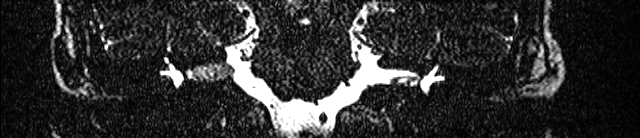
Routine MRI of the internal auditory meatuses and cerebellopontine angles, coronal plane, 1.5 T, man. The patient's left is on the viewer's right. These are multiplanar reformats.
Thin-slice T2-weighted, slice 64 of 136 (counted from the front, 0.4 mm apart).
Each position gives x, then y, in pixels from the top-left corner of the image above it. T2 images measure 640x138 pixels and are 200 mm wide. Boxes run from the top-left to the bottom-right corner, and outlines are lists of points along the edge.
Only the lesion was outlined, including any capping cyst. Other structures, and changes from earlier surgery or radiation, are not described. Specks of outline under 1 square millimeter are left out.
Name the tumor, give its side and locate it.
Right vestibular schwannoma: box {"x1": 191, "y1": 61, "x2": 233, "y2": 82}. It measures 13 x 7.5 mm on this slice (longest diameter and the width at right angles to it). It is darker than the cerebrospinal fluid.
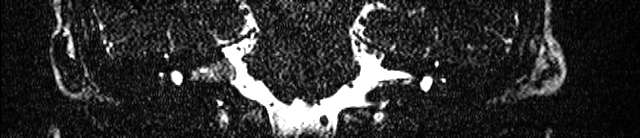
Slice 67 of 136.
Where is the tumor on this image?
Schwannoma, box {"x1": 194, "y1": 59, "x2": 236, "y2": 82}. It measures 13 x 8.2 mm on this slice (longest diameter and the width at right angles to it). Compared with the bright fluid it appears gray.
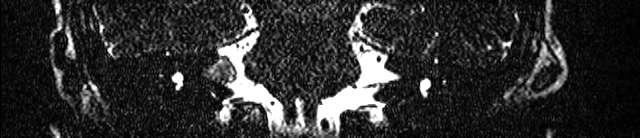
Slice 70 of 136.
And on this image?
Schwannoma, box {"x1": 199, "y1": 55, "x2": 237, "y2": 84}. It measures 12 x 9.3 mm on this slice (longest diameter and the width at right angles to it). Its signal is lower than that of CSF on this sequence.
These levels pass through the front part of the tumor, which measures 11 mm from front to back in all.